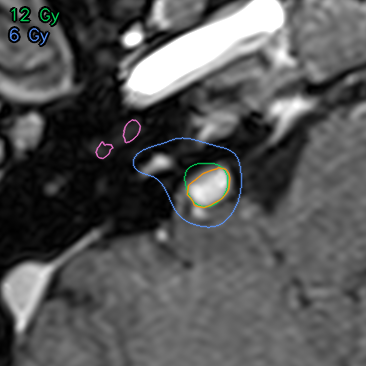
Radiosurgery plan review: outlines and dose lines on magnified axial MRI, field 50 mm wide, radiological orientation. 48-year-old woman.
Contrast-enhanced T1-weighted 3D gradient-echo, lower part of the target.
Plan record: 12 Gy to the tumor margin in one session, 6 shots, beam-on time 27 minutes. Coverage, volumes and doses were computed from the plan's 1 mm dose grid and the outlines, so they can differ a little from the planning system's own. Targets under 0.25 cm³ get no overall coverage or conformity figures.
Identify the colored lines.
A right acoustic neuroma (vestibular schwannoma) is outlined in orange. The prescription dose of 12 Gy is drawn in green and the 6 Gy isodose in blue. The pink line outlines the right cochlea. On this slice about 95% of the target is inside the prescription isodose. On this slice the 6 Gy line does not reach the cochlea.
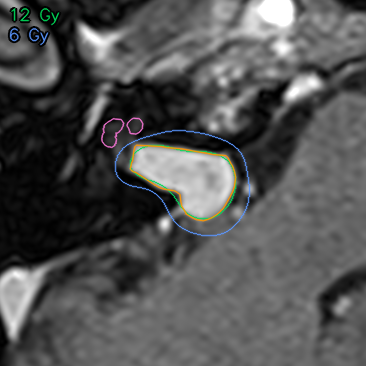
Contrast-enhanced T1-weighted 3D gradient-echo, largest cross-section of the target.
On this slice about 97% of the target is inside the prescription isodose. On this slice the 6 Gy line does not reach the cochlea.
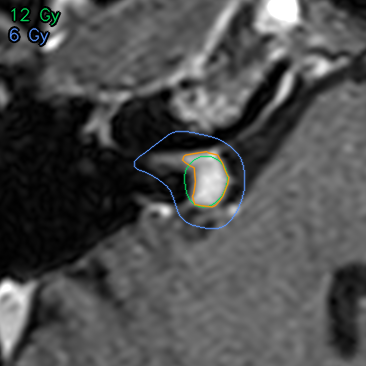
Upper level, contrast-enhanced T1-weighted 3D gradient-echo.
On this slice about 88% of the target is inside the prescription isodose.
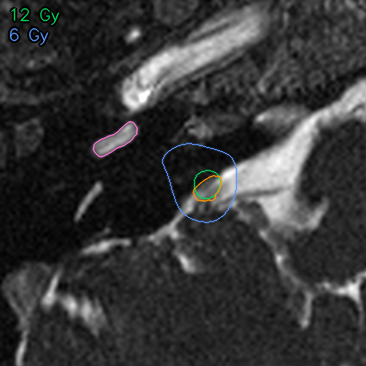
Cochlear level, heavily T2-weighted 3D CISS.
On this slice about 83% of the target is inside the prescription isodose, and the rest lies outside it. On this slice the 6 Gy line does not reach the cochlea.
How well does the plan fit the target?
Target 0.45 cm³; prescription isodose volume 0.47 cm³; coverage ~94%; selectivity ~0.90; Paddick conformity index ~0.84; gradient index ~2.8; maximum dose ~21 Gy (prescription at the 59% isodose).
Over all its slices, the cochlea receives a mean dose of about 2.7 Gy and a maximum of about 4.2 Gy.